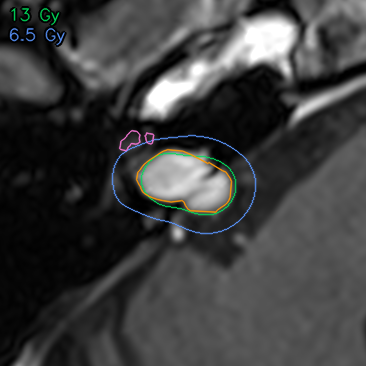
Gamma Knife treatment plan for a 75-year-old man, shown on enlarged axial MRI (50 mm across). The patient's right is on the left of the image.
Lower level, contrast-enhanced T1-weighted.
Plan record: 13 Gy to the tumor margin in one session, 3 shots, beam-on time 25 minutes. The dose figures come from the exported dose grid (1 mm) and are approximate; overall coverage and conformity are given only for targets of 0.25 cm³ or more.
A right acoustic neuroma (vestibular schwannoma) is outlined in orange. The prescription dose of 13 Gy is drawn in green and the 6.5 Gy isodose in blue. The pink line outlines the right cochlea. The prescription line covers about 95% of the target on this slice.
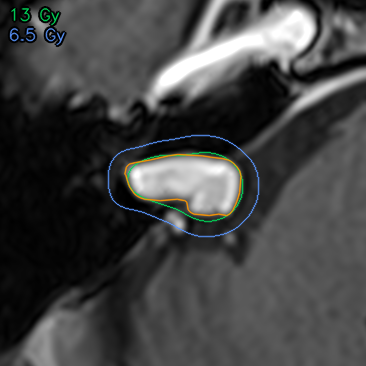
Level of the largest cross-section, contrast-enhanced T1-weighted.
The prescription line covers about 98% of the target on this slice.
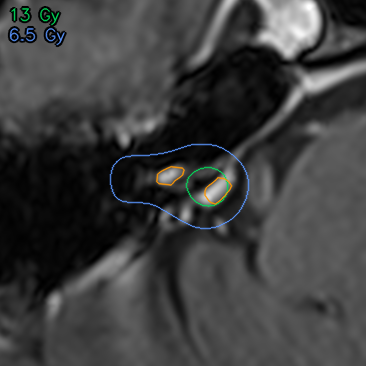
Upper level, contrast-enhanced T1-weighted.
The prescription line covers about 53% of the target on this slice.
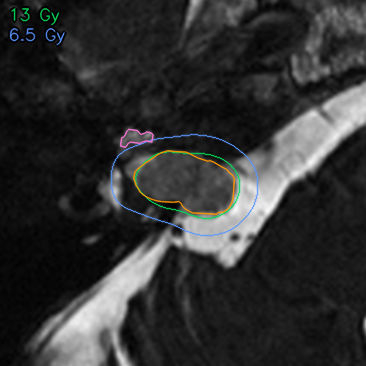
Thin-slice T2-weighted CISS, level of the cochlea.
Here practically all of the target lies within the prescription isodose. The cochlea lies outside the 6.5 Gy line on this slice.
The target volume is 0.60 cm³ and the prescription isodose volume is 0.69 cm³. Coverage is about 95% and selectivity about 0.83, for a Paddick conformity index of about 0.79. The gradient index is about 2.9. The maximum dose is about 24 Gy, so the prescription falls on the 54% isodose.
Whole-cochlea dose: mean ~5.2 Gy, maximum ~8.3 Gy.